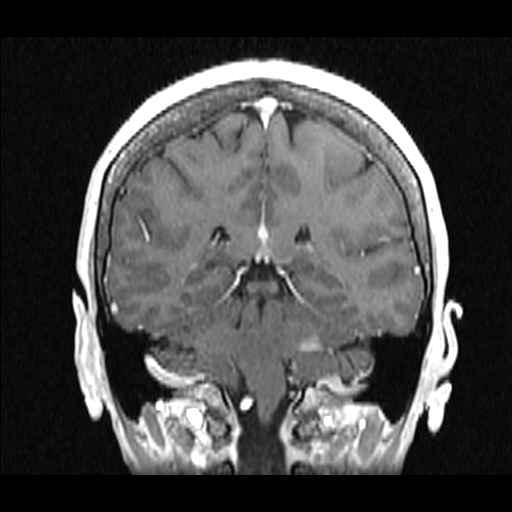
Routine MRI of the internal auditory meatuses and cerebellopontine angles, coronal plane, 1.5 T, woman. The patient's left is on the viewer's right. The slices were reformatted from a 3D acquisition.
Slice 39 of 50, contrast-enhanced T1-weighted (1 mm spacing, numbered from anterior to posterior).
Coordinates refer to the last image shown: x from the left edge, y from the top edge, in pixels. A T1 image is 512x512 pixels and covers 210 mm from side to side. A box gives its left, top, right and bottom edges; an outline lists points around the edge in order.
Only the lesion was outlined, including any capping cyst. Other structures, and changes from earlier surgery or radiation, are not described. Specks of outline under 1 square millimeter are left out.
Vestibular schwannoma (acoustic neuroma) on the left, outline (298 349), (298 350), (302 350), (302 351), (322 350), (322 349), (319 349), (319 346), (320 346), (319 342), (300 342), (301 349). Longest in-plane diameter 9.8 mm, perpendicular width 3.9 mm. It enhances and is brighter than brain.
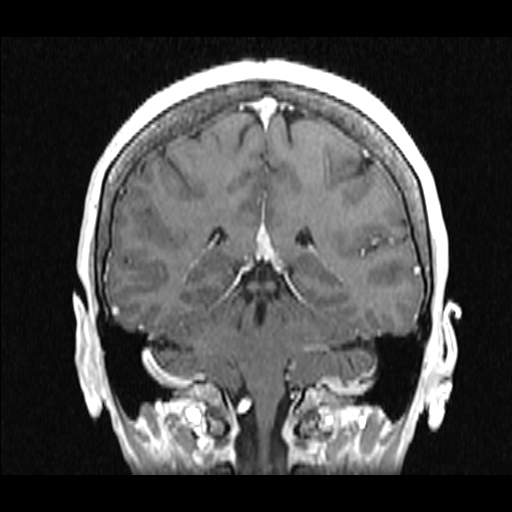
Slice 40 of 50.
The tumor on this image: 2 parts, box {"x1": 302, "y1": 349, "x2": 319, "y2": 350}; box {"x1": 307, "y1": 342, "x2": 311, "y2": 346}. This slice clips the back edge of the tumor.
These levels pass through the back part of the tumor, which measures 18 mm from front to back in all.